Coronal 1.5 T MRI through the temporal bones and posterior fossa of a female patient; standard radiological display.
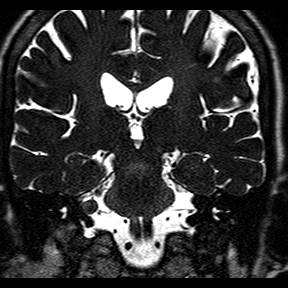
Heavily T2-weighted, slice 26 of 40 (counted from the front, 0.7 mm apart).
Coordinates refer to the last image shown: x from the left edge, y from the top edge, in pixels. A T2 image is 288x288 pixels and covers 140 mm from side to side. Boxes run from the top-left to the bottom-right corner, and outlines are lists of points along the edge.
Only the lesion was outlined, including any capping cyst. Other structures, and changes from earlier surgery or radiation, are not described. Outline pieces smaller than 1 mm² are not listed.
There is a right-sided acoustic neuroma (vestibular schwannoma), outline (96, 201), (94, 201), (94, 200), (86, 201), (85, 204), (81, 205), (81, 207), (79, 207), (79, 213), (81, 213), (81, 214), (91, 214), (91, 213), (99, 210). It measures 10 x 7.1 mm on this slice (longest diameter and the width at right angles to it). Its signal is lower than that of CSF on this sequence.
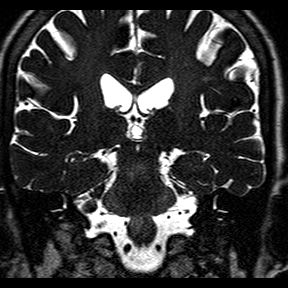
Slice 28 of 40, 1.4 mm further back.
Tumor: outline (83, 211), (86, 211), (87, 213), (94, 212), (95, 210), (97, 210), (98, 206), (96, 203), (92, 203), (92, 202), (88, 201), (88, 203), (85, 204), (85, 207), (84, 207). It measures 7.6 x 5.9 mm on this slice (longest diameter and the width at right angles to it).
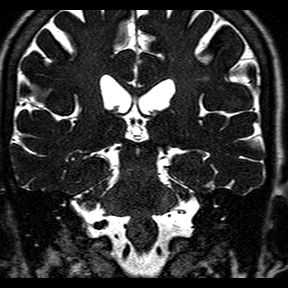
Slice 30 of 40, 1.4 mm further back.
Tumor: box [86, 204, 96, 207]. It measures 4.9 x 2.2 mm on this slice (longest diameter and the width at right angles to it).
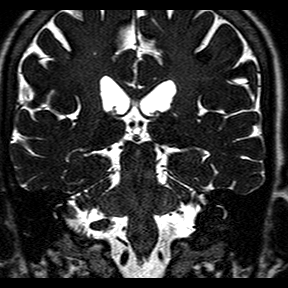
Slice 32 of 40, 1.4 mm further back.
Tumor: box [87, 204, 94, 207]. It measures 3.5 x 1.7 mm on this slice (longest diameter and the width at right angles to it).
These levels pass through the back part of a right acoustic neuroma (vestibular schwannoma) that spans 11 mm from front to back.